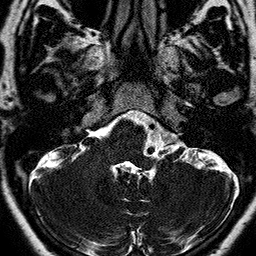
Axial 1.5 T MRI through the temporal bones and posterior fossa of a female patient; standard radiological display.
High-resolution T2-weighted (DRIVE), slice 7 of 40 (counted upward, 0.7 mm apart).
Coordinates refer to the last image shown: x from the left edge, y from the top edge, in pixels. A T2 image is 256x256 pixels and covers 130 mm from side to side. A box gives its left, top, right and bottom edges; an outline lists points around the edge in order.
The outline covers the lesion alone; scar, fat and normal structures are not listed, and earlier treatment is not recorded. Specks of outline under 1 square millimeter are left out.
Vestibular schwannoma (acoustic neuroma) on the left, outline (x=162, y=130), (x=161, y=138), (x=162, y=138), (x=162, y=142), (x=164, y=142), (x=164, y=144), (x=171, y=145), (x=171, y=144), (x=175, y=144), (x=176, y=142), (x=179, y=141), (x=179, y=137), (x=177, y=134), (x=172, y=133), (x=169, y=130), (x=165, y=130), (x=165, y=129). It measures 10 x 7.8 mm on this slice (longest diameter and the width at right angles to it). It is darker than the cerebrospinal fluid.
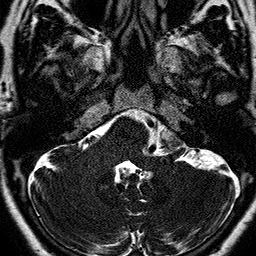
Slice 9 of 40, 1.4 mm higher.
The tumor on this image: outline (x=165, y=126), (x=163, y=131), (x=161, y=132), (x=161, y=144), (x=165, y=148), (x=166, y=151), (x=172, y=152), (x=172, y=151), (x=176, y=150), (x=177, y=148), (x=179, y=148), (x=183, y=144), (x=183, y=141), (x=181, y=140), (x=179, y=135), (x=177, y=135), (x=174, y=131), (x=170, y=130), (x=168, y=127). It measures 14 x 11 mm on this slice (longest diameter and the width at right angles to it).
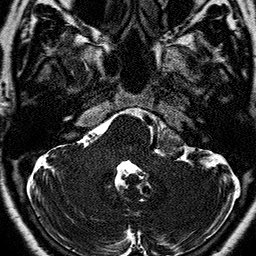
Slice 11 of 40, 1.4 mm higher.
The tumor on this image: outline (x=164, y=127), (x=164, y=129), (x=162, y=129), (x=162, y=131), (x=158, y=137), (x=158, y=147), (x=165, y=154), (x=174, y=155), (x=174, y=154), (x=180, y=152), (x=184, y=148), (x=184, y=142), (x=176, y=133), (x=174, y=133), (x=174, y=131), (x=172, y=131), (x=169, y=128). It measures 15 x 13 mm on this slice (longest diameter and the width at right angles to it).
These levels pass through the lower part of a left vestibular schwannoma (acoustic neuroma) that spans 21 mm from bottom to top.